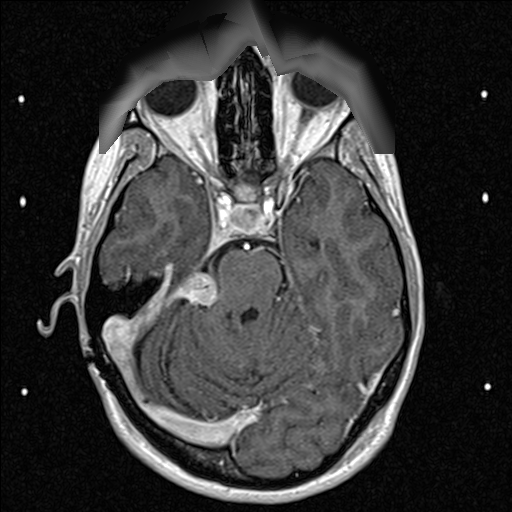
MRI through the posterior fossa, axial plane, 1.5 T. 28-year-old female patient; planning study for stereotactic radiosurgery. Anterior is up and the patient's left is on the viewer's right.
Contrast-enhanced T1-weighted image, slice 42/120 from the bottom; slice spacing 1.5 mm.
Findings:
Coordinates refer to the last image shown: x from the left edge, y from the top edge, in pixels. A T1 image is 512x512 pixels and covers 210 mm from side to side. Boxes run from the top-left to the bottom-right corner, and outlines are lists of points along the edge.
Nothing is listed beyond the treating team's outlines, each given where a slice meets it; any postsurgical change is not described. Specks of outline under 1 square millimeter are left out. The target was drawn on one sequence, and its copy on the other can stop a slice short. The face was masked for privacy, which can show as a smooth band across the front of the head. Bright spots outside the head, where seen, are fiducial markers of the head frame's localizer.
Right acoustic neuroma (vestibular schwannoma): outline [183,289], [184,282], [204,274], [202,273], [212,276], [217,284], [216,299], [214,302], [209,305], [198,304], [193,298]. On this slice it is 15 mm along its longest axis and 13 mm across. It enhances and is brighter than brain.
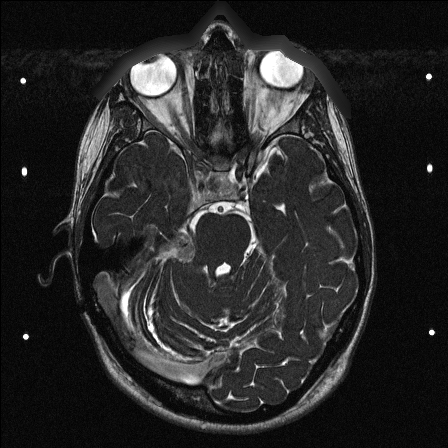
High-resolution T2-weighted (CISS) image at about the same level (slice 40 of 80).
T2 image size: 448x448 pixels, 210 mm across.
Schwannoma, outline [194,244], [195,249], [193,256], [192,259], [188,261], [178,260], [173,255], [172,251], [168,248], [168,244], [170,241], [184,235], [184,234], [190,237]. On this slice it is 13 mm along its longest axis and 12 mm across. Compared with the bright fluid it appears gray.
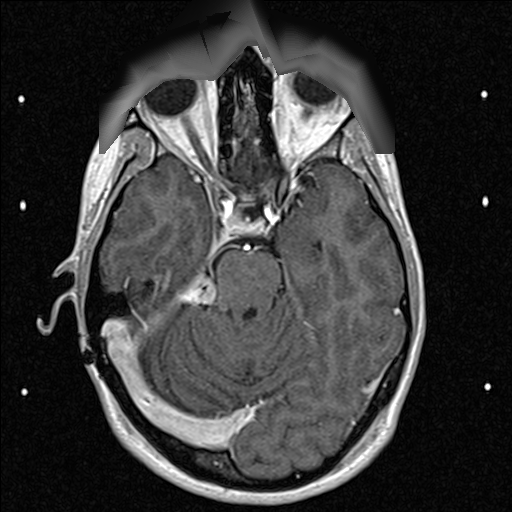
Next slice up, contrast-enhanced T1-weighted (43 of 120).
Schwannoma, outline [198,305], [193,294], [193,290], [198,284], [209,277], [212,280], [216,287], [218,292], [217,297], [215,302], [210,305]. On this slice it is 12 mm along its longest axis and 10 mm across.
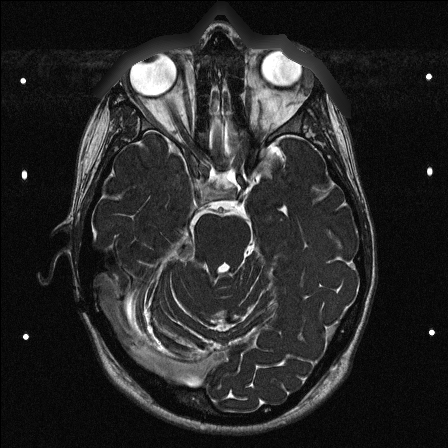
High-resolution T2-weighted (CISS) image at about the same level (slice 41 of 80).
Schwannoma, outline [187,239], [194,245], [193,255], [190,260], [187,261], [178,260], [174,253], [174,248], [179,242]. On this slice it is 11 mm along its longest axis and 9.5 mm across.
Summary:
These levels pass through the upper part of a right acoustic neuroma (vestibular schwannoma) that spans 27 mm from bottom to top.